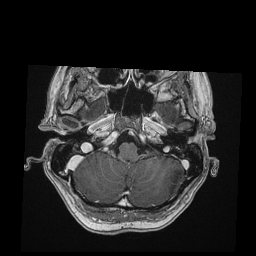
Routine clinical MRI of the inner ear region (axial, 1.5 T), female patient; right side of the patient on the left.
Contrast-enhanced T1-weighted image, slice 29/116 from the bottom; slice spacing 1.5 mm.
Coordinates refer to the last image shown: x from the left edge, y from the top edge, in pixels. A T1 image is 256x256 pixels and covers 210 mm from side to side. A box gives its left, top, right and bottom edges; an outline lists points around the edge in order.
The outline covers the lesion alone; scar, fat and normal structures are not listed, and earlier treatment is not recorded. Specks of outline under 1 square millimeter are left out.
There is a right-sided vestibular schwannoma, box [103, 147, 109, 152]. On this slice it is 5.8 mm along its longest axis and 4.6 mm across. It enhances and is brighter than brain. This slice clips the lower edge of the tumor.
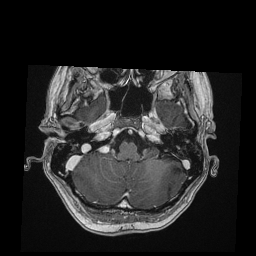
Slice 30 of 116, 1.5 mm higher.
The tumor on this image: box [97, 144, 110, 153]. On this slice it is 11 mm along its longest axis and 7.9 mm across. The lesion enhances.
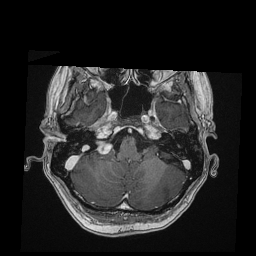
Slice 31 of 116, 1.5 mm higher.
The tumor on this image: box [95, 141, 113, 155]. On this slice it is 15 mm along its longest axis and 12 mm across. It enhances and is brighter than brain.
These levels pass through the lower part of a right vestibular schwannoma that spans 18 mm from bottom to top.